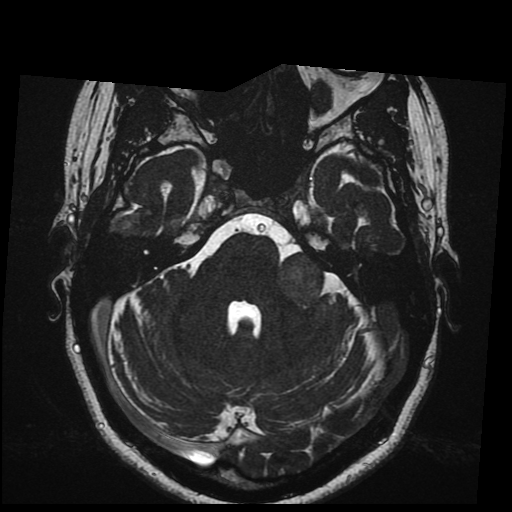
Axial 1.5 T MRI through the temporal bones and posterior fossa of a woman; standard radiological display.
High-resolution T2-weighted (FIESTA) image, slice 46/68 from the bottom; slice spacing 0.5 mm.
Findings:
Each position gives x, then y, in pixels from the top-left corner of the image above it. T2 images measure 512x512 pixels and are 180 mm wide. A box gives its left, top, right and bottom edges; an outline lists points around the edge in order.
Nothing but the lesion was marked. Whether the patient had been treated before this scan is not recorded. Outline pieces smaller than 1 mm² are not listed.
There is a left-sided acoustic neuroma (vestibular schwannoma), outline [299, 252], [287, 257], [279, 264], [278, 283], [282, 292], [293, 303], [304, 308], [311, 306], [318, 299], [324, 285], [324, 272], [309, 258]. It measures 20 x 16 mm on this slice (longest diameter and the width at right angles to it). Compared with the bright fluid it appears gray.
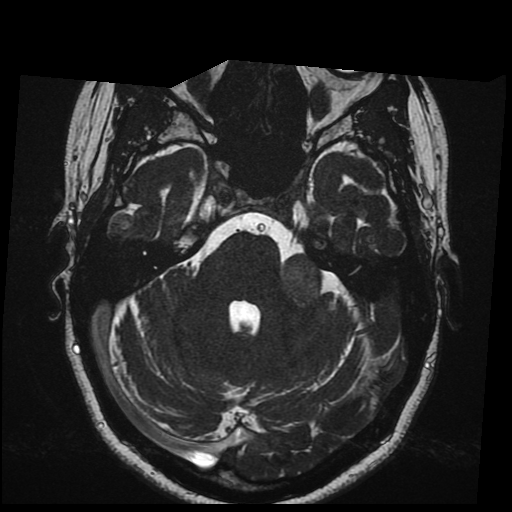
Slice 48 of 68.
Tumor: outline [298, 252], [285, 259], [281, 277], [285, 293], [293, 303], [299, 307], [309, 307], [319, 297], [322, 288], [322, 274], [315, 263], [303, 253]. It measures 20 x 14 mm on this slice (longest diameter and the width at right angles to it). It is darker than the cerebrospinal fluid.
Impression:
These levels pass through the upper part of the tumor, which is 20 mm tall in all.